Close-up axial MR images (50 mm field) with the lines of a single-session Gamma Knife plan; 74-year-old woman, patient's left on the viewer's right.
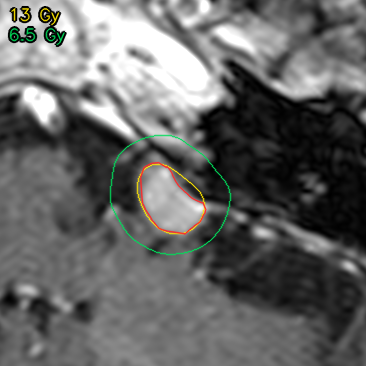
Lower level, contrast-enhanced T1-weighted.
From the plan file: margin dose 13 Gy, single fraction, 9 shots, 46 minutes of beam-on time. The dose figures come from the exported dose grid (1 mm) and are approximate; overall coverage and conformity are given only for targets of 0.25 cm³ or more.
A left vestibular schwannoma is outlined in red. The prescription dose of 13 Gy is drawn in yellow and the 6.5 Gy isodose in green. On this slice about 98% of the target is inside the prescription isodose.
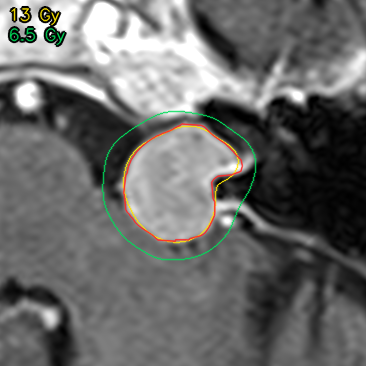
Level of the largest cross-section, contrast-enhanced T1-weighted.
On this slice about 98% of the target is inside the prescription isodose.
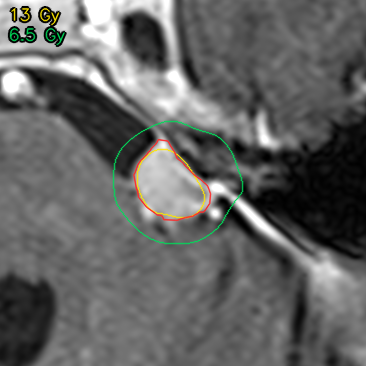
Contrast-enhanced T1-weighted, upper part of the target.
On this slice about 87% of the target is inside the prescription isodose.
The 13 Gy line is the 45% isodose (maximum about 29 Gy). It encloses 1.3 cm³ and covers about 94% of the 1.3 cm³ target, with selectivity near 0.92, a Paddick index near 0.87 and a gradient index near 2.5.